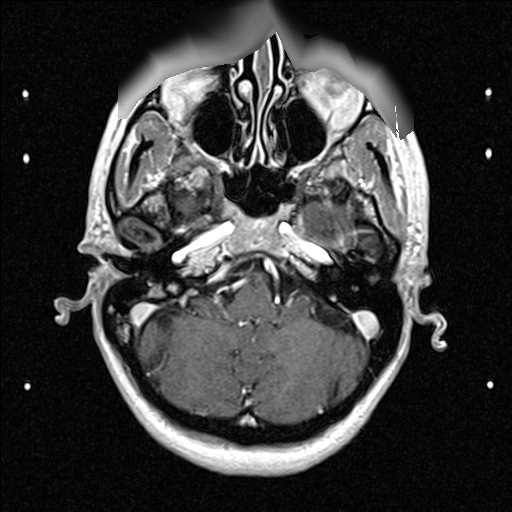
59-year-old female patient. Axial 1.5 T MRI through the skull base and posterior fossa, done to plan Gamma Knife treatment; right side of the patient on the left.
Contrast-enhanced T1-weighted 3D gradient-echo image, slice 39/120 from the bottom; slice spacing 1.5 mm.
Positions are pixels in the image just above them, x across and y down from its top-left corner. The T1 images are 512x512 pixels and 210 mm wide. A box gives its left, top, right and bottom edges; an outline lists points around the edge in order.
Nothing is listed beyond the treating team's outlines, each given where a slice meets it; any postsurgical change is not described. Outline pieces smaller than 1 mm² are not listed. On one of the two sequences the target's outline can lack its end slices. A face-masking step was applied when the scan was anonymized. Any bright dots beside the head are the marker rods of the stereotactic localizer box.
On the patient's right side there is a vestibular schwannoma: 2 parts, box [179, 295, 187, 307]; box [187, 289, 198, 296]. It is bright after contrast. This slice clips the lower edge of the tumor.
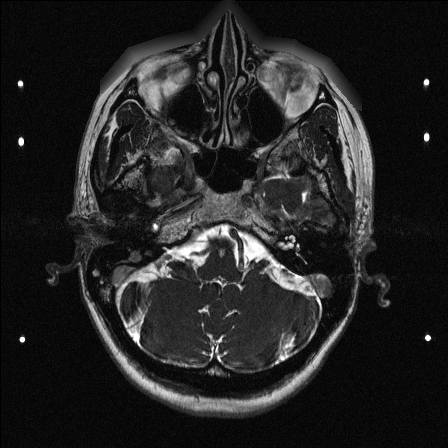
High-resolution T2-weighted (CISS) image at about the same level (slice 34 of 80).
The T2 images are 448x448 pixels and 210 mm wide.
Schwannoma, 2 parts, box [155, 258, 164, 270]; box [161, 253, 171, 261].
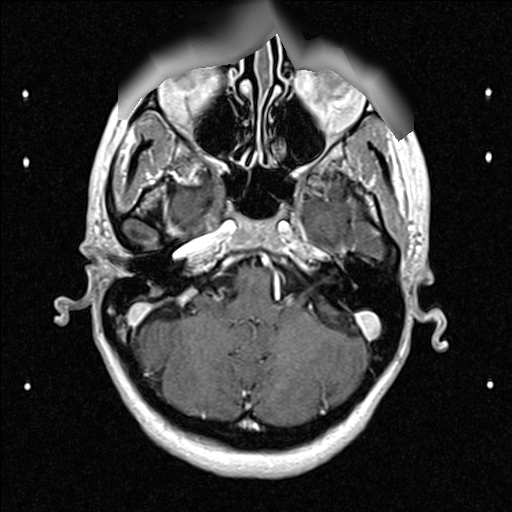
Next slice up, contrast-enhanced T1-weighted 3D gradient-echo (40 of 120).
Schwannoma, outline (181, 306), (177, 299), (178, 297), (191, 287), (197, 290), (197, 293), (187, 301), (183, 306). It measures 9.3 x 4.6 mm on this slice (longest diameter and the width at right angles to it). The lesion enhances fairly homogeneously.
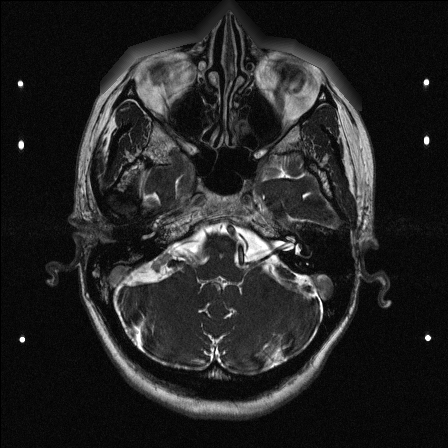
High-resolution T2-weighted (CISS) image at about the same level (slice 35 of 80).
Schwannoma, outline (172, 255), (169, 261), (162, 265), (158, 269), (156, 269), (153, 267), (154, 260), (166, 251), (169, 252). It measures 10 x 5.7 mm on this slice (longest diameter and the width at right angles to it). Compared with the bright fluid it appears gray.
Right cochlea: box [147, 232, 155, 238].
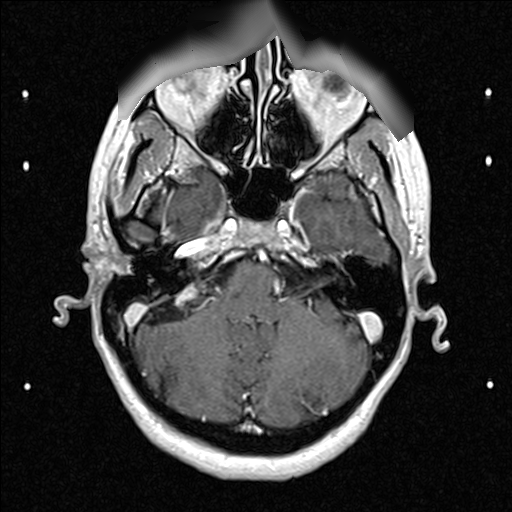
Next slice up, contrast-enhanced T1-weighted 3D gradient-echo (41 of 120).
Schwannoma, outline (175, 304), (176, 295), (191, 283), (194, 284), (195, 287), (198, 291), (196, 298), (185, 302), (182, 306), (178, 306). It measures 12 x 7.1 mm on this slice (longest diameter and the width at right angles to it). It enhances strongly and fairly evenly.
Right cochlea: box [173, 263, 179, 269].
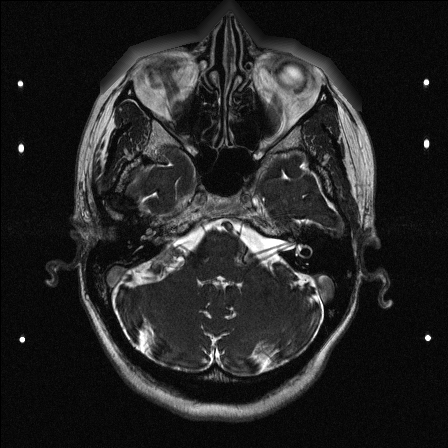
High-resolution T2-weighted (CISS) image at about the same level (slice 36 of 80).
Schwannoma, outline (175, 251), (177, 255), (176, 257), (162, 269), (160, 267), (156, 267), (154, 269), (152, 268), (152, 259), (159, 254), (162, 249), (159, 249), (160, 246), (158, 245), (158, 242), (161, 244), (166, 243), (166, 245), (172, 247), (173, 249). It measures 13 x 11 mm on this slice (longest diameter and the width at right angles to it).
Right cochlea: 2 parts, box [146, 228, 152, 234]; box [153, 231, 156, 235].
These levels pass through the lower part of a right vestibular schwannoma that spans 18 mm from bottom to top.
At its closest, the tumor reaches to within a millimeter of the cochlea.